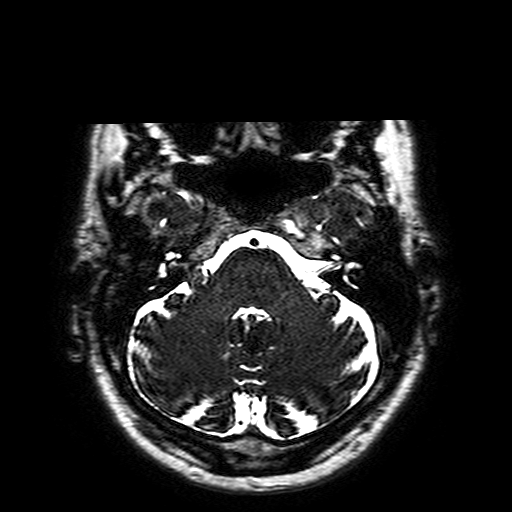
Routine MRI of the internal auditory meatuses and cerebellopontine angles, axial plane, 1.5 T, male patient. The patient's left is on the viewer's right.
Slice 40 of 72, heavily T2-weighted (0.6 mm spacing, numbered from below).
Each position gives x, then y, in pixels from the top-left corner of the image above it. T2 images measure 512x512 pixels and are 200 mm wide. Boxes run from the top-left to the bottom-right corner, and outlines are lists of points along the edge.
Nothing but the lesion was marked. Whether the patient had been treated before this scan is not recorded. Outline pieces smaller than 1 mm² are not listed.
There is a right-sided acoustic neuroma (vestibular schwannoma), box [186, 268, 202, 290]. On this slice it is 9 mm along its longest axis and 7 mm across. It is darker than the cerebrospinal fluid.
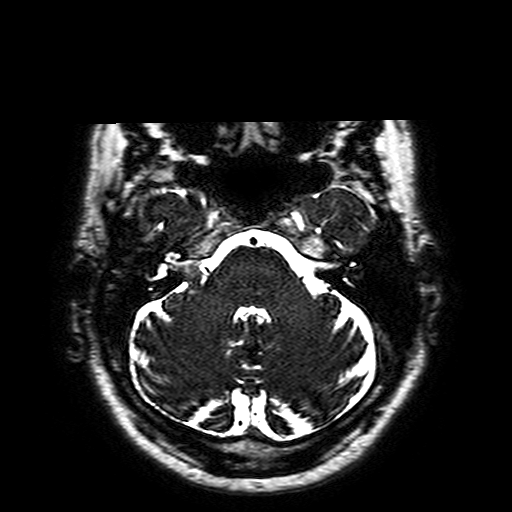
1.2 mm higher: slice 42/72.
Schwannoma, box [179, 265, 201, 290]. On this slice it is 12 mm along its longest axis and 7.7 mm across.
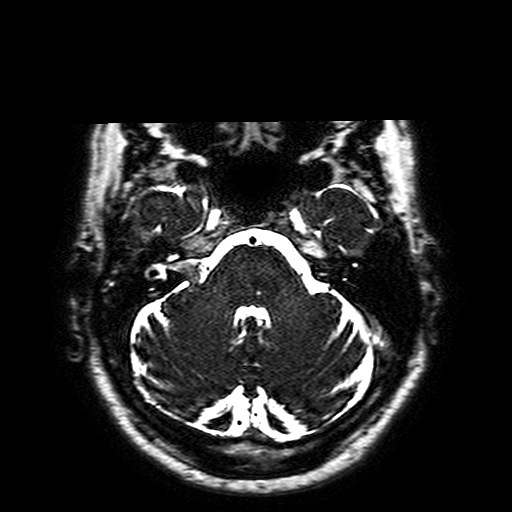
1.2 mm higher: slice 44/72.
Schwannoma, box [183, 264, 199, 286]. On this slice it is 9.1 mm along its longest axis and 6.4 mm across.
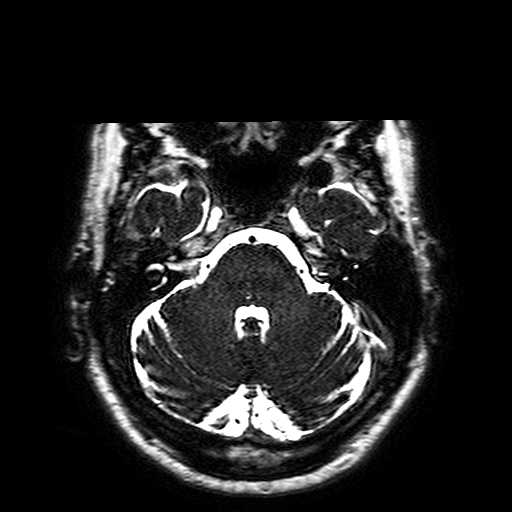
1.2 mm higher: slice 46/72.
Schwannoma, box [190, 264, 200, 277]. On this slice it is 6.1 mm along its longest axis and 3.4 mm across.
Largest axial size 12 x 7.7 mm, craniocaudal extent 7.2 mm, volume 0.23 cm³ (from the T2 outlines on all slices).